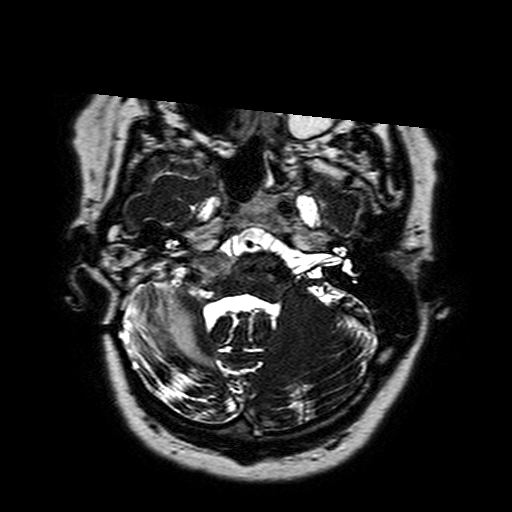
Axial MRI of the internal auditory canals at 1.5 T in a female patient, from routine clinical care. The patient's right is on the left of the image.
T2-weighted 3D DRIVE image, slice 36/72 from the bottom; slice spacing 0.6 mm.
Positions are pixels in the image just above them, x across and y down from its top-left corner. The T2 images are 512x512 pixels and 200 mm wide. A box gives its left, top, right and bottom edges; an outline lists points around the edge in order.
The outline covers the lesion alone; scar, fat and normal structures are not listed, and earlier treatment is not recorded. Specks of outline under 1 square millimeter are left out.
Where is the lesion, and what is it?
There is a right-sided acoustic neuroma (vestibular schwannoma), box [183, 251, 231, 285]. Longest in-plane diameter 20 mm, perpendicular width 17 mm. It is darker than the cerebrospinal fluid.
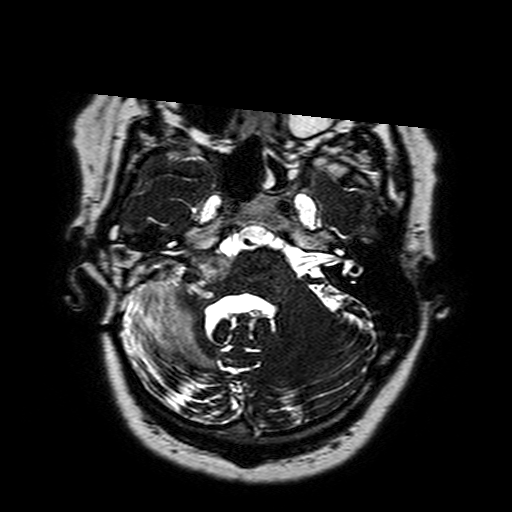
Slice 38 of 72.
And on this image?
Tumor: box [183, 253, 232, 283]. Longest in-plane diameter 20 mm, perpendicular width 13 mm.
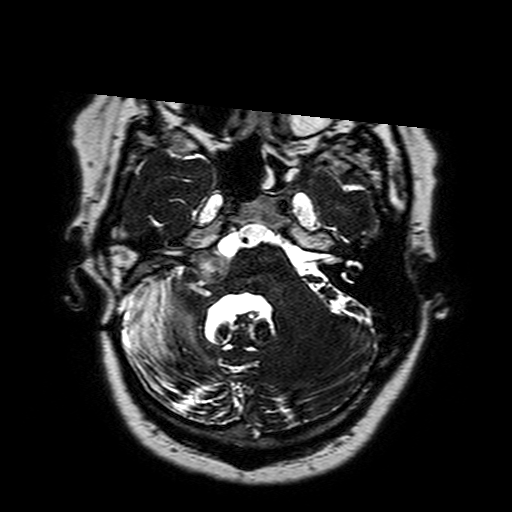
Slice 40 of 72.
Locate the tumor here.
Tumor: box [183, 248, 228, 284]. Longest in-plane diameter 20 mm, perpendicular width 17 mm. It is darker than the cerebrospinal fluid.
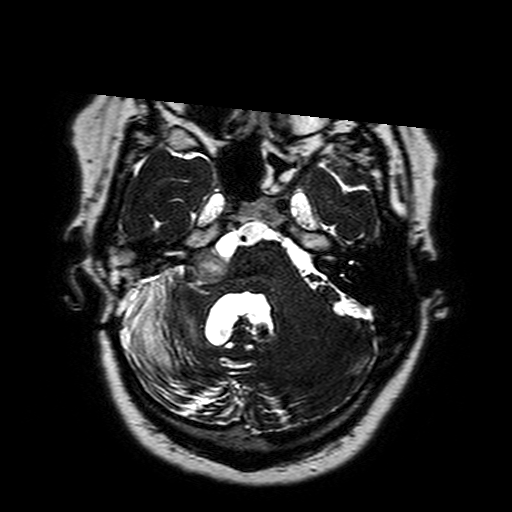
Slice 42 of 72.
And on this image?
Tumor: box [186, 249, 227, 285]. Longest in-plane diameter 19 mm, perpendicular width 15 mm.
These levels pass through the middle part of the tumor, which is 20 mm tall in all.